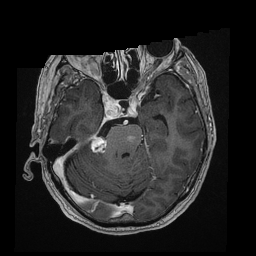
Routine clinical MRI of the inner ear region (axial, 1.5 T), woman; right side of the patient on the left.
Post-gadolinium T1-weighted, slice 41 of 116 (counted upward, 1.5 mm apart).
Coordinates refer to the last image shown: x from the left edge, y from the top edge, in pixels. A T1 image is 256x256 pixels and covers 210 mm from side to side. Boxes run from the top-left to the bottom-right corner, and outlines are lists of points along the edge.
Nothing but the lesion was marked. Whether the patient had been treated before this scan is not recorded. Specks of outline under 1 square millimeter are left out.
Vestibular schwannoma on the right, box (x1=91 y1=136 x2=107 y2=154). On this slice it is 16 mm along its longest axis and 15 mm across. Enhancement is heterogeneous, with some poorly enhancing parts.
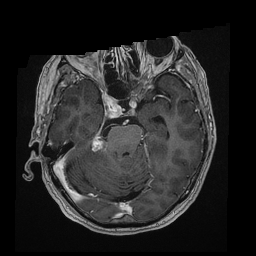
1.5 mm higher: slice 42/116.
Schwannoma, box (x1=92 y1=136 x2=105 y2=152). On this slice it is 15 mm along its longest axis and 11 mm across. It enhances unevenly, with darker areas inside.
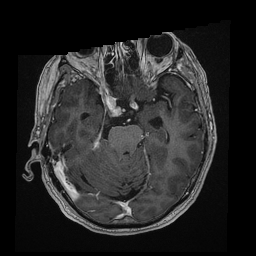
1.5 mm higher: slice 43/116.
Schwannoma, box (x1=93 y1=142 x2=99 y2=149). On this slice it is 7.4 mm along its longest axis and 5 mm across. It enhances and is brighter than brain. This slice clips the upper edge of the tumor.
These levels pass through the upper part of a right vestibular schwannoma that spans 21 mm from bottom to top.